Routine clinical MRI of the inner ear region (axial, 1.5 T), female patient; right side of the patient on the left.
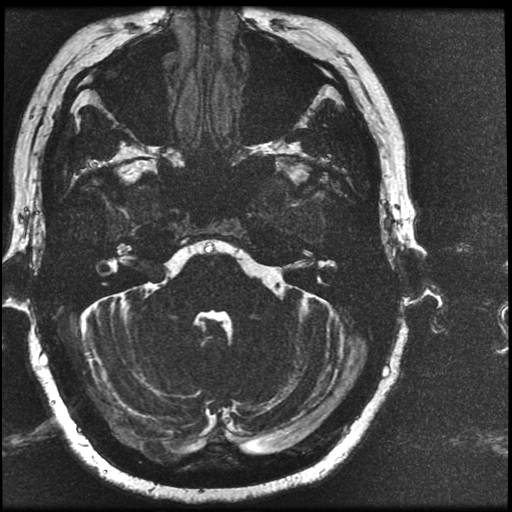
Heavily T2-weighted 3D FIESTA, slice 32 of 56 (counted upward, 0.5 mm apart).
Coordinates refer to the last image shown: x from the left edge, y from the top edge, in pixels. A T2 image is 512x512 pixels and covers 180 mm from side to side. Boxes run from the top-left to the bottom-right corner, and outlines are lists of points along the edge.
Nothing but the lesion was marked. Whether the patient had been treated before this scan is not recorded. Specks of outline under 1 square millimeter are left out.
On the patient's right side there is a vestibular schwannoma: box {"left": 131, "top": 259, "right": 166, "bottom": 283}. Longest in-plane diameter 14 mm, perpendicular width 8.1 mm. Compared with the bright fluid it appears gray.
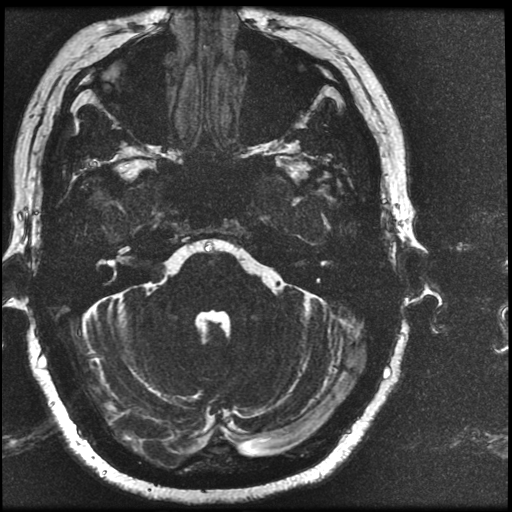
1 mm higher: slice 34/56.
Tumor: box {"left": 130, "top": 259, "right": 164, "bottom": 282}. Longest in-plane diameter 13 mm, perpendicular width 7.5 mm.
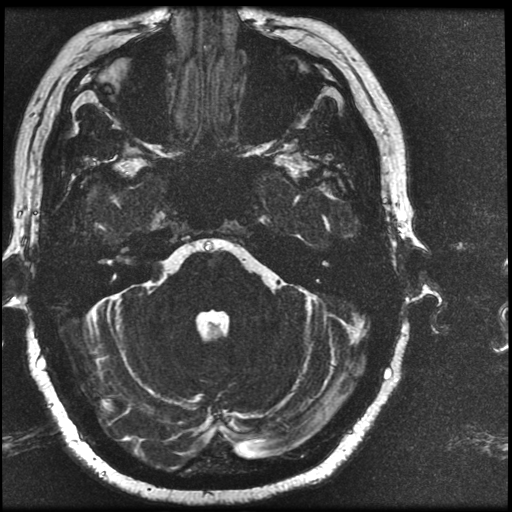
1 mm higher: slice 36/56.
Tumor: outline [132,261], [133,265], [135,265], [135,266], [140,265], [140,266], [144,266], [145,268], [147,268], [150,271], [150,276], [153,281], [157,281], [158,278], [163,273], [163,266], [155,260], [134,259]. Longest in-plane diameter 12 mm, perpendicular width 7.1 mm.
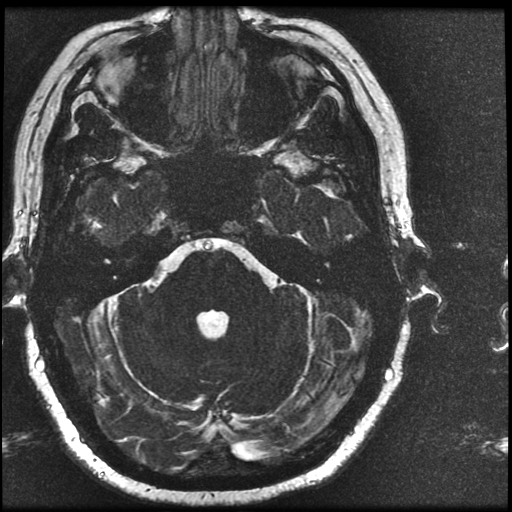
1 mm higher: slice 38/56.
Tumor: box {"left": 154, "top": 267, "right": 160, "bottom": 278}. Longest in-plane diameter 4.2 mm, perpendicular width 2.3 mm. This is the highest slice with a tumor outline.
Largest axial size 14 x 8.1 mm, craniocaudal extent 7.5 mm, volume 0.29 cm³ (from the T2 outlines on all slices).